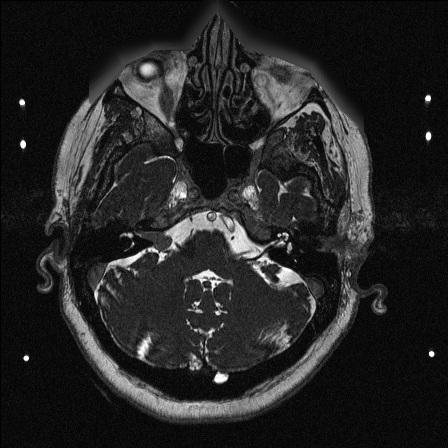
MRI through the posterior fossa, axial plane, 1.5 T. 65-year-old woman; planning study for stereotactic radiosurgery. Anterior is up and the patient's left is on the viewer's right.
Slice 30 of 80, heavily T2-weighted 3D CISS (1 mm spacing, numbered from below).
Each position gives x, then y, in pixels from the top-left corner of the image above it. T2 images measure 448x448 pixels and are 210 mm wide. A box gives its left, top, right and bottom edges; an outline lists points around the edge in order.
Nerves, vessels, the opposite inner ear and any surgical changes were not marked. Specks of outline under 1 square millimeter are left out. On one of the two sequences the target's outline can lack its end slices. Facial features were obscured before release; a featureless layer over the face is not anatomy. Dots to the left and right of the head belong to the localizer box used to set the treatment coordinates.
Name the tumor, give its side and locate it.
Right acoustic neuroma (vestibular schwannoma): box [141, 231, 172, 251]. It measures 15 x 8.9 mm on this slice (longest diameter and the width at right angles to it). Compared with the bright fluid it appears gray.
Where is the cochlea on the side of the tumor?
The right cochlea: box [138, 226, 142, 228].
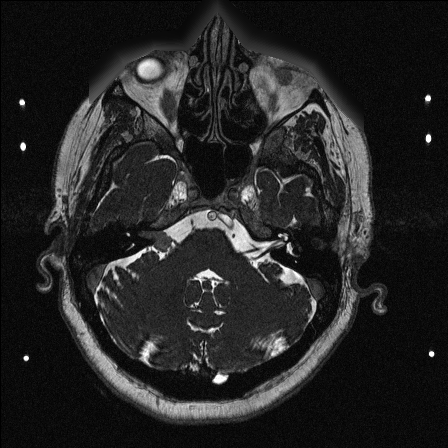
Next slice up, heavily T2-weighted 3D CISS (31 of 80).
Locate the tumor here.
Tumor: box [145, 231, 172, 251]. It measures 13 x 9.1 mm on this slice (longest diameter and the width at right angles to it).
These levels pass through the middle part of a right acoustic neuroma (vestibular schwannoma) that spans 8 mm from bottom to top.
At their closest over all slices, the outlines of the tumor and the cochlea are 1.5 mm apart.